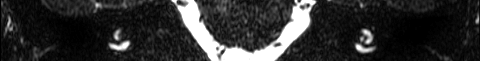
Routine clinical MRI of the inner ear region (coronal, 3 T), woman; right side of the patient on the left.
T2-weighted, slice 27 of 75 (counted from the front, 0.3 mm apart).
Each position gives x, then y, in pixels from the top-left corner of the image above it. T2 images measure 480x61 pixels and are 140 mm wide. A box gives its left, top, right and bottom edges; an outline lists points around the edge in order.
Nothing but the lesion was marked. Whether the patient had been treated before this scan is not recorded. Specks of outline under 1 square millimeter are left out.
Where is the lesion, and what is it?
On the patient's right side there is a vestibular schwannoma (acoustic neuroma): box {"x1": 119, "y1": 30, "x2": 137, "y2": 38}. On this slice it is 5.5 mm along its longest axis and 2.5 mm across.
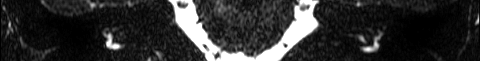
1.2 mm further back: slice 31/75.
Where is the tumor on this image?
Schwannoma, box {"x1": 117, "y1": 30, "x2": 143, "y2": 38}. On this slice it is 7.7 mm along its longest axis and 2.5 mm across.
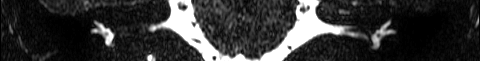
1.2 mm further back: slice 35/75.
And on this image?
Schwannoma, box {"x1": 120, "y1": 22, "x2": 147, "y2": 37}. On this slice it is 8.7 mm along its longest axis and 5.2 mm across.
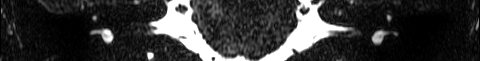
1.2 mm further back: slice 39/75.
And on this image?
Schwannoma, box {"x1": 127, "y1": 22, "x2": 151, "y2": 36}. On this slice it is 7.1 mm along its longest axis and 4.7 mm across.
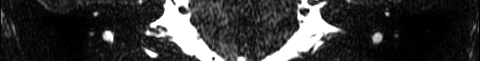
1.2 mm further back: slice 43/75.
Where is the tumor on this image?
Schwannoma, box {"x1": 133, "y1": 24, "x2": 151, "y2": 36}. On this slice it is 5.7 mm along its longest axis and 3.9 mm across.
These levels pass through most of the tumor, which measures 7.6 mm from front to back in all.